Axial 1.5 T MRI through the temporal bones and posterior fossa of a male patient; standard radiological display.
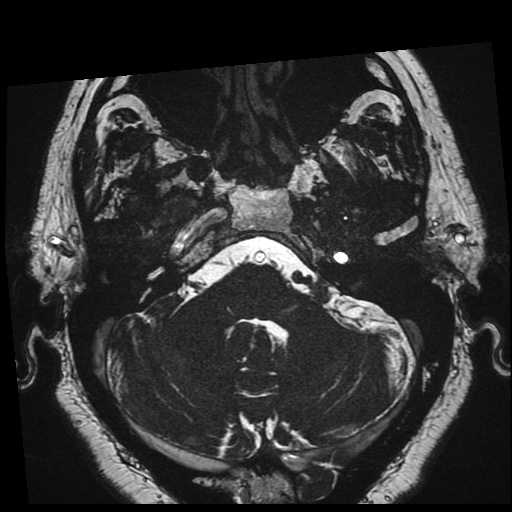
High-resolution T2-weighted (FIESTA), slice 34 of 68 (counted upward, 0.5 mm apart).
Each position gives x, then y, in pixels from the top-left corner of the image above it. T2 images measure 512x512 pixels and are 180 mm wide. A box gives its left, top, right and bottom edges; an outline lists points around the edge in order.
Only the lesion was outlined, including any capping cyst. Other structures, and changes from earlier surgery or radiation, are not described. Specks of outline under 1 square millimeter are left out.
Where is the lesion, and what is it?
Acoustic neuroma (vestibular schwannoma) on the left, outline (293 273), (292 280), (296 284), (303 284), (309 289), (309 295), (312 301), (317 304), (324 304), (325 302), (329 301), (328 285), (325 281), (316 282), (313 276), (303 276), (300 271), (295 271). Longest in-plane diameter 16 mm, perpendicular width 8.3 mm. It is darker than the cerebrospinal fluid.
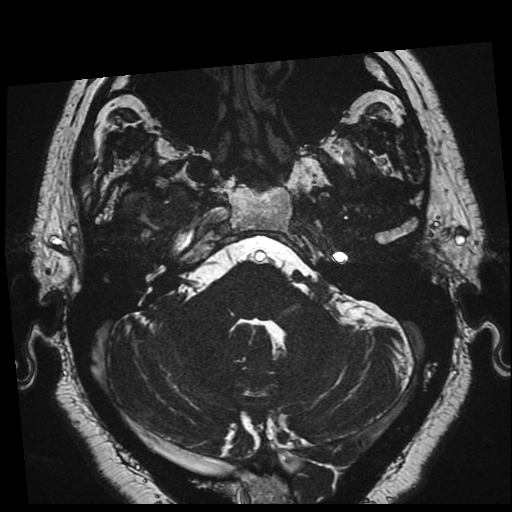
1 mm higher: slice 36/68.
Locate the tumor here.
The tumor on this image: outline (292 270), (292 281), (303 283), (308 290), (308 295), (311 300), (315 301), (317 304), (326 305), (333 299), (333 294), (331 293), (329 282), (326 279), (319 277), (318 280), (315 280), (312 275), (306 277), (300 271). Longest in-plane diameter 18 mm, perpendicular width 9 mm.
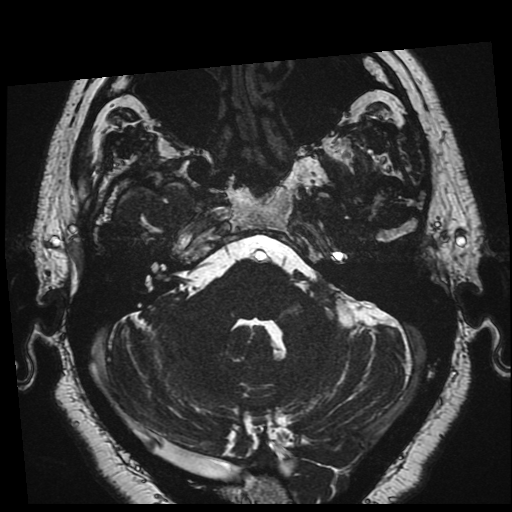
1 mm higher: slice 38/68.
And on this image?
The tumor on this image: 2 parts, box {"x1": 310, "y1": 280, "x2": 336, "y2": 307}; box {"x1": 293, "y1": 271, "x2": 305, "y2": 282}. It is darker than the cerebrospinal fluid.
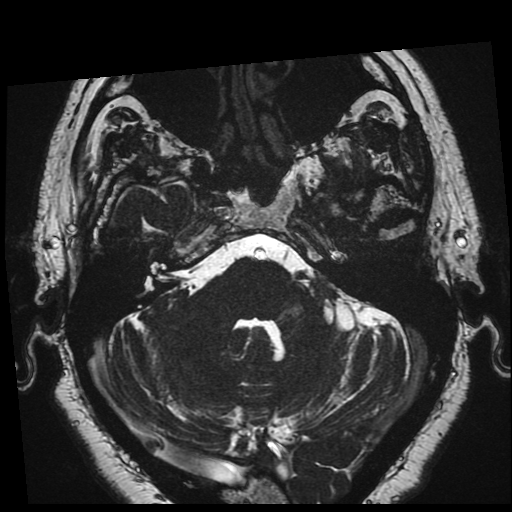
1 mm higher: slice 40/68.
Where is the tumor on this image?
The tumor on this image: 2 parts, box {"x1": 310, "y1": 274, "x2": 337, "y2": 301}; box {"x1": 297, "y1": 272, "x2": 305, "y2": 279}. Its signal is lower than that of CSF on this sequence.
The tumor is at its widest on slice 38: 19 x 7.1 mm. Over all slices it is 16 mm tall, with a volume of 0.75 cm³.